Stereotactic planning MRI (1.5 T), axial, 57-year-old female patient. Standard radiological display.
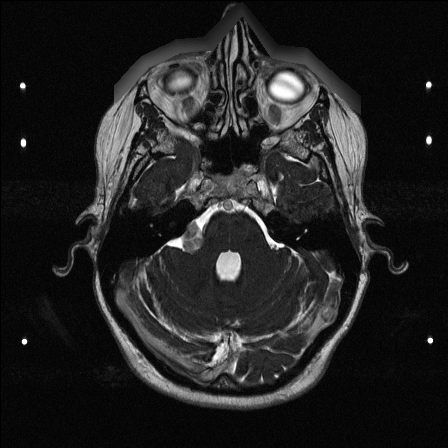
CISS image, slice 32/80 from the bottom; slice spacing 1.5 mm.
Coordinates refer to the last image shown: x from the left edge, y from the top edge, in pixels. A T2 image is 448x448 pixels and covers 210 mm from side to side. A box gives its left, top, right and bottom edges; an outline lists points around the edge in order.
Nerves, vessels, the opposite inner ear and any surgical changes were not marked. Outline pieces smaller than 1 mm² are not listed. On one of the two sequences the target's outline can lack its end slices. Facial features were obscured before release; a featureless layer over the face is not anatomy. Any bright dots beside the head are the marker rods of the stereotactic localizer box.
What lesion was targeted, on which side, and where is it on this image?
Acoustic neuroma (vestibular schwannoma) on the right, outline [192,254], [187,252], [183,248], [182,238], [186,228], [191,221], [193,221], [199,229], [203,239], [202,245], [195,253]. On this slice it is 16 mm along its longest axis and 9.9 mm across. Compared with the bright fluid it appears gray.
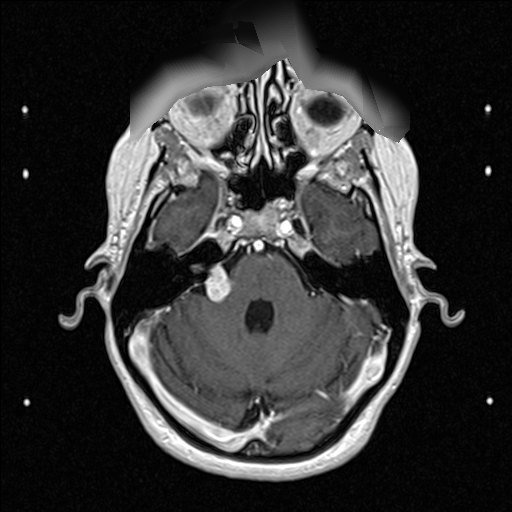
The matching contrast-enhanced T1-weighted 3D gradient-echo slice (38 of 120).
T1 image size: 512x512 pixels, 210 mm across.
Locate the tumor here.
The tumor on this image: outline [219,263], [221,264], [232,285], [231,291], [228,295], [219,303], [210,299], [207,295], [205,284], [209,272]. On this slice it is 16 mm along its longest axis and 11 mm across. Enhancement is strong and mostly uniform.
This level passes through the upper part of a right acoustic neuroma (vestibular schwannoma) that spans 12 mm from bottom to top.